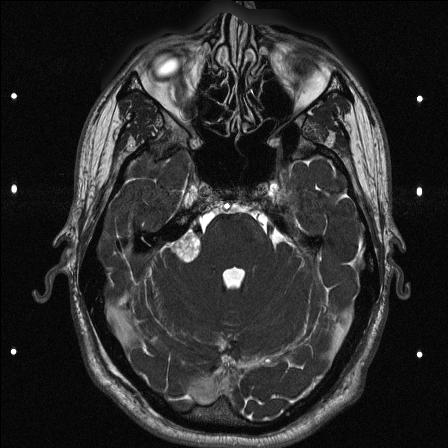
Stereotactic planning MRI (1.5 T), axial, 44-year-old male patient. Standard radiological display.
Heavily T2-weighted 3D CISS image, slice 19/80 from the bottom; slice spacing 1.5 mm.
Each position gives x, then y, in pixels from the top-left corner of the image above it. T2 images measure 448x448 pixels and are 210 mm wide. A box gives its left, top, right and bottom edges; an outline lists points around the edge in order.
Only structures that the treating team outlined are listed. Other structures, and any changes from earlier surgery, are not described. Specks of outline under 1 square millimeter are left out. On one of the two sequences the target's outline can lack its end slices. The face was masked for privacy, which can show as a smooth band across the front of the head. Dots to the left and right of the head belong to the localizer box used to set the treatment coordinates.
Acoustic neuroma (vestibular schwannoma) on the right, box (x1=174 y1=233 x2=201 y2=264). It measures 15 x 13 mm on this slice (longest diameter and the width at right angles to it).
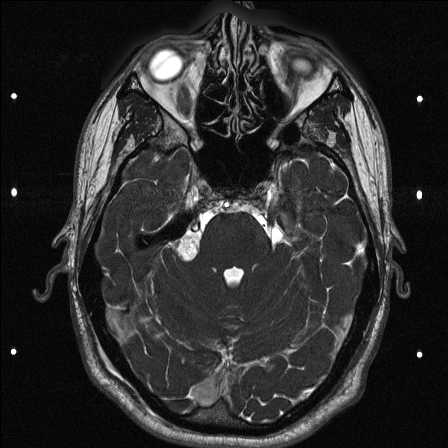
Heavily T2-weighted 3D CISS, one slice higher (20/80).
The tumor on this image: box (x1=176 y1=236 x2=199 y2=262). It measures 13 x 11 mm on this slice (longest diameter and the width at right angles to it).
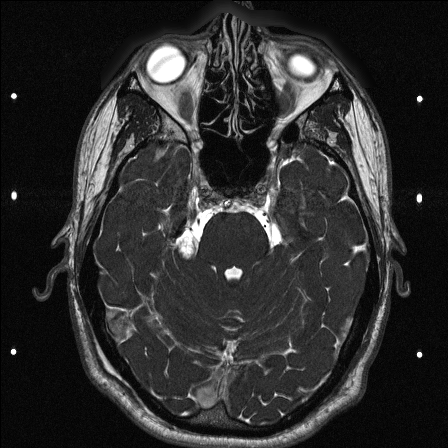
Heavily T2-weighted 3D CISS, one slice higher (21/80).
The tumor on this image: box (x1=178 y1=239 x2=196 y2=259). It measures 9.3 x 8.5 mm on this slice (longest diameter and the width at right angles to it).
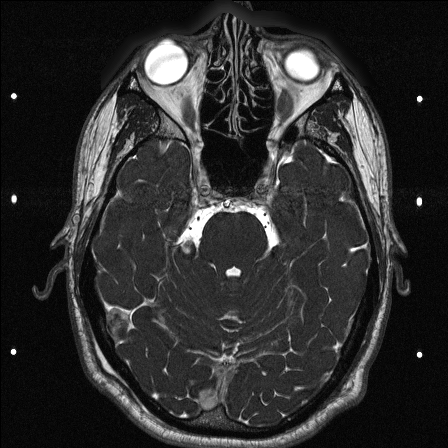
Heavily T2-weighted 3D CISS, one slice higher (22/80).
The tumor on this image: box (x1=184 y1=246 x2=191 y2=253). It measures 3.5 x 3.2 mm on this slice (longest diameter and the width at right angles to it).
These levels pass through the upper part of the tumor, which is 20 mm tall in all.